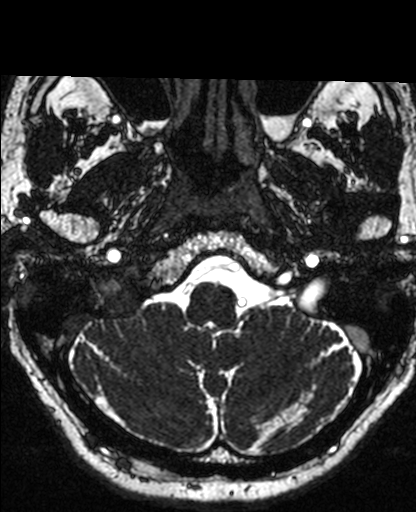
Routine MRI of the internal auditory meatuses and cerebellopontine angles, axial plane, 1.5 T, male patient. The patient's left is on the viewer's right.
Heavily T2-weighted 3D CISS, slice 17 of 64 (counted upward, 0.7 mm apart).
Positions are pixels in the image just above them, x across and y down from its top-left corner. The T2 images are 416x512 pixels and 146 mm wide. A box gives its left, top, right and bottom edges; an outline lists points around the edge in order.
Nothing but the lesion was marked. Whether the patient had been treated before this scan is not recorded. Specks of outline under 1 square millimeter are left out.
Vestibular schwannoma on the left, box left=269, top=291, right=276, bottom=300. On this slice it is 3.9 mm along its longest axis and 3.3 mm across. The tumor's outline begins on this slice and continues upward.
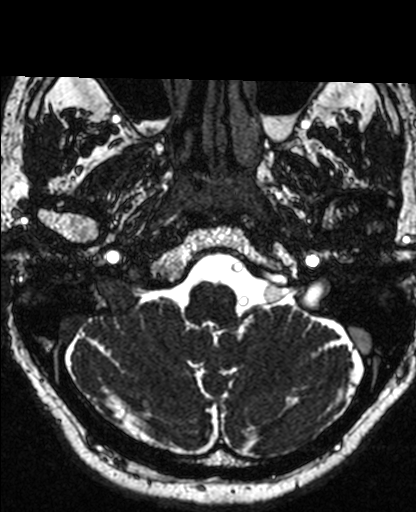
1.4 mm higher: slice 19/64.
Schwannoma, outline [266, 287], [265, 293], [264, 293], [264, 300], [267, 303], [273, 303], [274, 301], [278, 301], [279, 299], [282, 298], [282, 290], [280, 288], [278, 288], [276, 286], [267, 286]. On this slice it is 7.2 mm along its longest axis and 6.4 mm across. Compared with the bright fluid it appears gray.
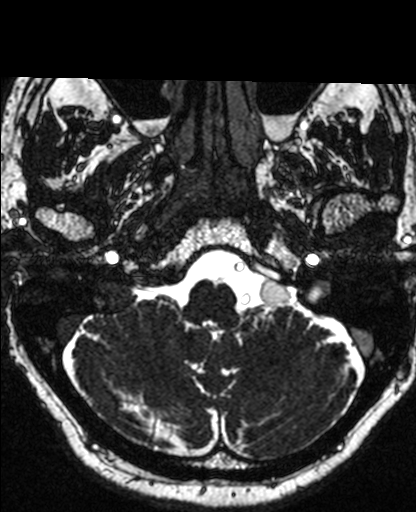
1.4 mm higher: slice 21/64.
Schwannoma, outline [261, 284], [260, 286], [260, 298], [263, 300], [264, 305], [282, 305], [285, 301], [289, 300], [290, 292], [288, 291], [288, 288], [285, 287], [282, 283], [276, 283], [272, 280], [264, 280], [263, 283]. On this slice it is 11 mm along its longest axis and 9.5 mm across. It is darker than the cerebrospinal fluid.
These levels pass through the lower part of the tumor, which is 22 mm tall in all.